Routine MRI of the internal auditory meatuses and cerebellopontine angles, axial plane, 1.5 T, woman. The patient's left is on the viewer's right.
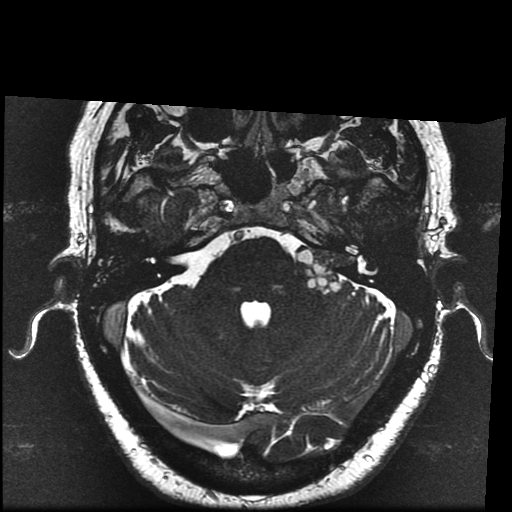
Heavily T2-weighted 3D FIESTA image, slice 29/64 from the bottom; slice spacing 0.5 mm.
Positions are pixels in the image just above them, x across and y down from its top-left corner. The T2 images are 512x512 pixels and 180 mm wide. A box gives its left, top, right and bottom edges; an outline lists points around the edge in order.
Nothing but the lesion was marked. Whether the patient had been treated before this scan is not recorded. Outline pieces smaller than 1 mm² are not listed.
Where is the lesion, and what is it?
Left acoustic neuroma (vestibular schwannoma): box {"x1": 297, "y1": 246, "x2": 350, "y2": 296}. On this slice it is 21 mm along its longest axis and 19 mm across.
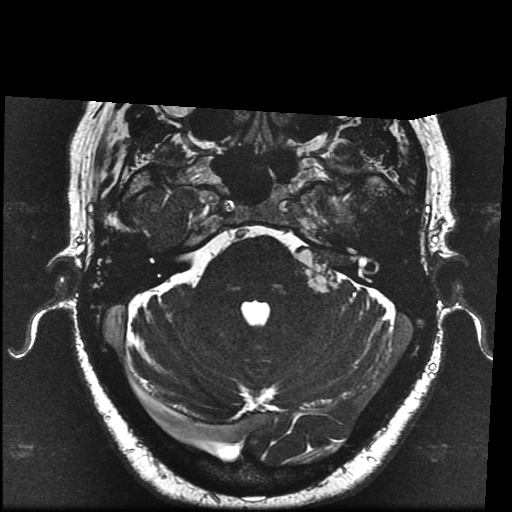
Slice 31 of 64.
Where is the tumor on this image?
Schwannoma, box {"x1": 295, "y1": 246, "x2": 350, "y2": 295}. On this slice it is 20 mm along its longest axis and 19 mm across.
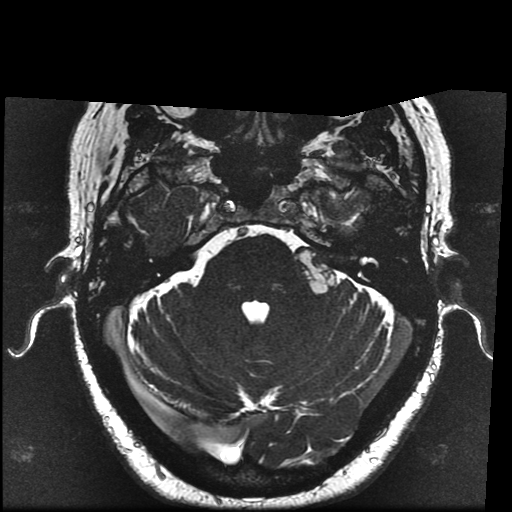
Slice 33 of 64.
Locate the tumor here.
Schwannoma, box {"x1": 295, "y1": 246, "x2": 350, "y2": 296}. On this slice it is 20 mm along its longest axis and 17 mm across.
The tumor is at its widest on slice 29: 21 x 19 mm. Over all slices it is 22 mm tall, with a volume of 2.7 cm³.